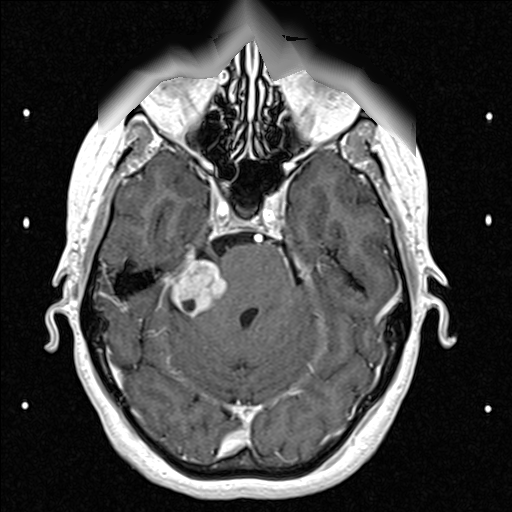
Stereotactic planning MRI (1.5 T), axial, 64-year-old female patient. Standard radiological display.
Post-gadolinium T1-weighted image, slice 37/120 from the bottom; slice spacing 1.5 mm.
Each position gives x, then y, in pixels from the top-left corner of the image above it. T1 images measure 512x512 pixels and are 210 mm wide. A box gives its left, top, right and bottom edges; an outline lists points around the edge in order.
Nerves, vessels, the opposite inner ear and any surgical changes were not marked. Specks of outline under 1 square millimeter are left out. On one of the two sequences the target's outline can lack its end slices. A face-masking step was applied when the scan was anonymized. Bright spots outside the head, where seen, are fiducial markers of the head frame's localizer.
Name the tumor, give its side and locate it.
Right acoustic neuroma (vestibular schwannoma): outline [227, 284], [224, 293], [213, 304], [193, 317], [182, 311], [172, 298], [173, 286], [180, 279], [189, 265], [195, 261], [207, 261], [215, 264]. It measures 24 x 21 mm on this slice (longest diameter and the width at right angles to it). It is bright after contrast.
This level passes through the upper part of a right acoustic neuroma (vestibular schwannoma) that spans 22 mm from bottom to top.